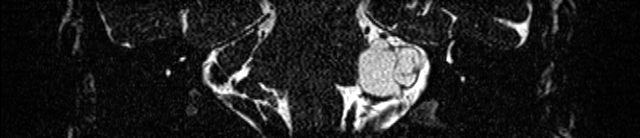
Routine clinical MRI of the inner ear region (coronal, 1.5 T), man; right side of the patient on the left. The slices were reformatted from a 3D acquisition.
T2-weighted, slice 56 of 100 (counted from the front, 0.4 mm apart).
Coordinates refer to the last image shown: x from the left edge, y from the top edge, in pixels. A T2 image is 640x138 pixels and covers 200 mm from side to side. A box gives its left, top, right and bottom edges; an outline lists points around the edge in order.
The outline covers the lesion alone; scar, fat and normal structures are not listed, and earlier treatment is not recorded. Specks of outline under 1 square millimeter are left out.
Left acoustic neuroma (vestibular schwannoma): box x1=357, y1=39, x2=425, y2=100. Longest in-plane diameter 23 mm, perpendicular width 21 mm.
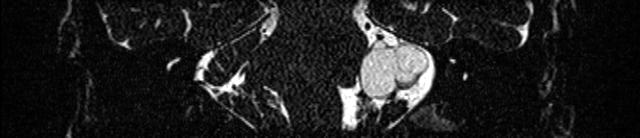
1.2 mm further back: slice 59/100.
Schwannoma, box x1=359, y1=40, x2=427, y2=95. Longest in-plane diameter 23 mm, perpendicular width 20 mm.
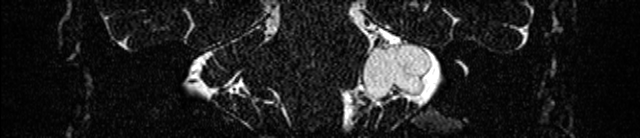
1.2 mm further back: slice 62/100.
Schwannoma, box x1=360, y1=43, x2=430, y2=96. Longest in-plane diameter 24 mm, perpendicular width 22 mm.
These levels pass through the middle part of a left acoustic neuroma (vestibular schwannoma) that spans 29 mm from front to back.